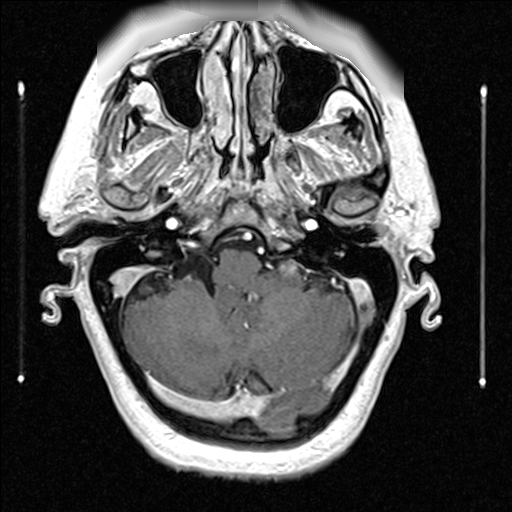
Stereotactic planning MRI (1.5 T), axial, 69-year-old woman. Standard radiological display.
Post-gadolinium T1-weighted image, slice 30/120 from the bottom; slice spacing 1.5 mm.
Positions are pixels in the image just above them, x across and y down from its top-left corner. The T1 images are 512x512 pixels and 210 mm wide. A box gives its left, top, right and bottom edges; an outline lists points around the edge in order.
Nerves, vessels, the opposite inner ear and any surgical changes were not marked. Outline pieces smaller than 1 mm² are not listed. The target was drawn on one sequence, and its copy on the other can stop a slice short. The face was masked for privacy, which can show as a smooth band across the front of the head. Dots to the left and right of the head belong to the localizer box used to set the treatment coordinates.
Left vestibular schwannoma: outline [280, 269], [282, 265], [291, 263], [297, 265], [295, 273], [292, 275], [284, 275], [284, 274]. Longest in-plane diameter 7.3 mm, perpendicular width 5.4 mm. The lesion enhances. This slice clips the lower edge of the tumor.
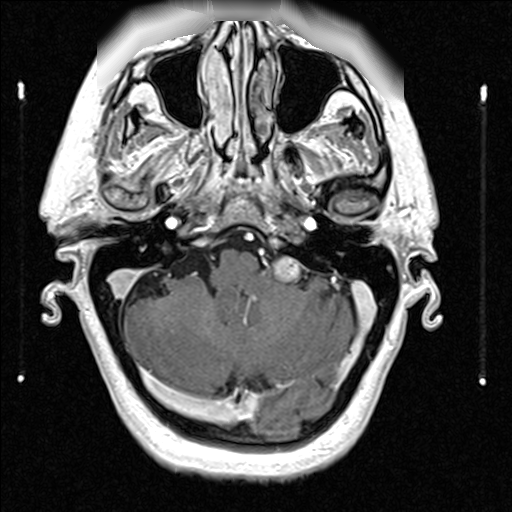
Next slice up, post-gadolinium T1-weighted (31 of 120).
Schwannoma, outline [297, 261], [300, 269], [300, 274], [295, 280], [287, 282], [283, 282], [276, 278], [274, 274], [274, 263], [284, 257], [289, 257]. Longest in-plane diameter 12 mm, perpendicular width 10 mm. Enhancement is strong and mostly uniform.
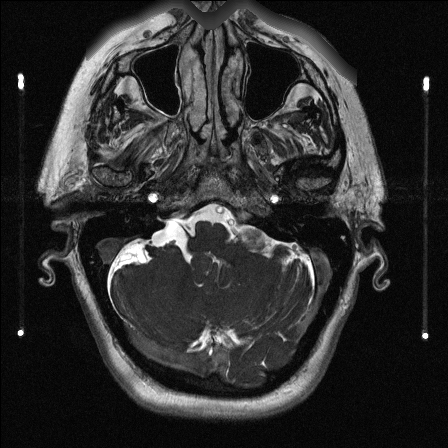
The matching thin-slice T2-weighted CISS slice (23 of 80).
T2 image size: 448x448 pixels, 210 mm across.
Schwannoma, outline [263, 231], [265, 237], [265, 242], [260, 247], [253, 249], [244, 246], [243, 242], [242, 233], [252, 227], [257, 228]. Longest in-plane diameter 11 mm, perpendicular width 10 mm. Compared with the bright fluid it appears gray.
These levels pass through the lower part of a left vestibular schwannoma that spans 21 mm from bottom to top.